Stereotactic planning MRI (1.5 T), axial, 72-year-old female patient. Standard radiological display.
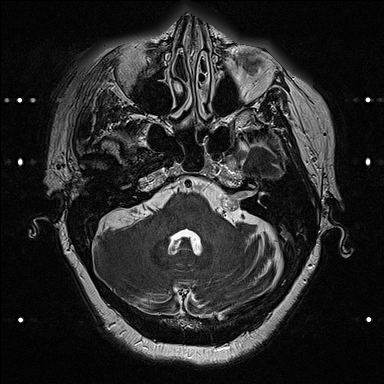
High-resolution T2-weighted image, slice 20/40 from the bottom; slice spacing 1.5 mm.
FINDINGS:
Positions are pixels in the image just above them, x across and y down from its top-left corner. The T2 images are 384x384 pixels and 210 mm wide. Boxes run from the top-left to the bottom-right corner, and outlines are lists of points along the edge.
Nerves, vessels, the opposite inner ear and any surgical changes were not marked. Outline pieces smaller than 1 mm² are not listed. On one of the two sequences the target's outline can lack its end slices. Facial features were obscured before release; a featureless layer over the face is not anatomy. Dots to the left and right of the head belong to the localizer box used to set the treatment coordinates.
On the patient's left side there is a vestibular schwannoma: box [218, 191, 250, 212]. It measures 18 x 12 mm on this slice (longest diameter and the width at right angles to it).
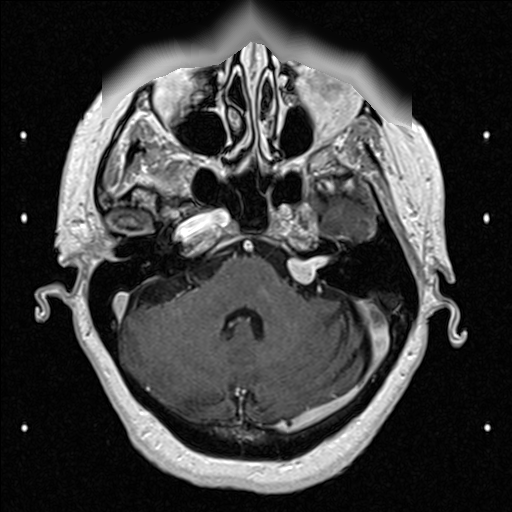
The matching T1-weighted with contrast slice (38 of 120).
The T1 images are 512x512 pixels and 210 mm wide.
The tumor on this image: box [287, 256, 329, 284]. It measures 18 x 12 mm on this slice (longest diameter and the width at right angles to it). Enhancement is strong and mostly uniform.
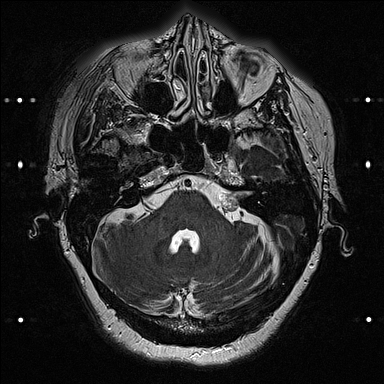
Slice 21 of 40, high-resolution T2-weighted.
The tumor on this image: box [218, 191, 246, 212]. It measures 16 x 12 mm on this slice (longest diameter and the width at right angles to it).
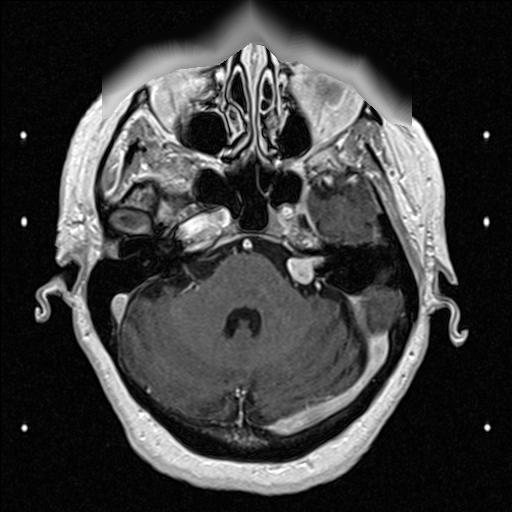
The matching T1-weighted with contrast slice (39 of 120).
The tumor on this image: box [287, 257, 324, 284]. It measures 16 x 12 mm on this slice (longest diameter and the width at right angles to it). It enhances strongly and fairly evenly.
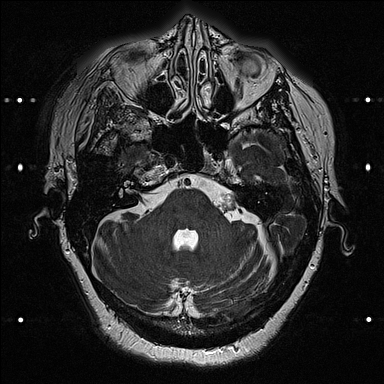
Slice 22 of 40, high-resolution T2-weighted.
The tumor on this image: box [219, 192, 237, 211]. It measures 12 x 11 mm on this slice (longest diameter and the width at right angles to it).
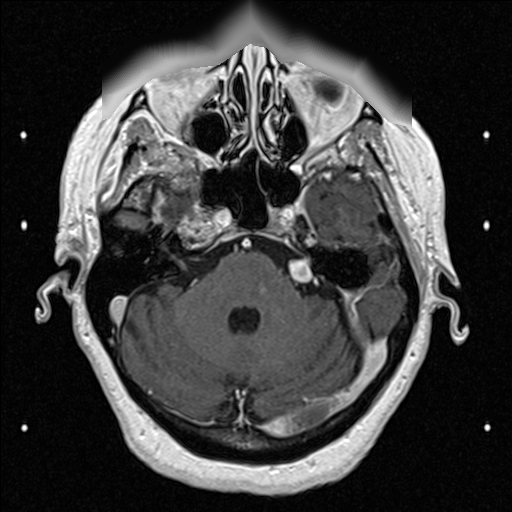
The matching T1-weighted with contrast slice (40 of 120).
The tumor on this image: box [289, 258, 313, 283]. It measures 12 x 11 mm on this slice (longest diameter and the width at right angles to it). It enhances strongly and fairly evenly.
IMPRESSION:
Largest axial size 18 x 12 mm, craniocaudal extent 12 mm, volume 0.73 cm³ (from the T1 outlines on all slices).